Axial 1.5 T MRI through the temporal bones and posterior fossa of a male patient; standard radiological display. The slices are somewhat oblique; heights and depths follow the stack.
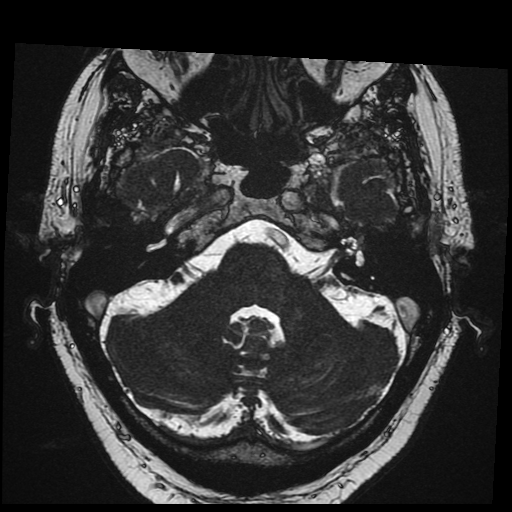
High-resolution T2-weighted (FIESTA), slice 36 of 64 (counted upward, 0.5 mm apart).
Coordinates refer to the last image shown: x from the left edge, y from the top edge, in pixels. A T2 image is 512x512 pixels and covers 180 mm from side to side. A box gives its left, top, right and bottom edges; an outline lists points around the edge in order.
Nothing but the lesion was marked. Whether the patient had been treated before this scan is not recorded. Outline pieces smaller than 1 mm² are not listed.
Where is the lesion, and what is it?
On the patient's left side there is a vestibular schwannoma: box x1=336, y1=250, x2=348, y2=258. Longest in-plane diameter 4.5 mm, perpendicular width 3.3 mm. The tumor's outline begins on this slice and continues upward.
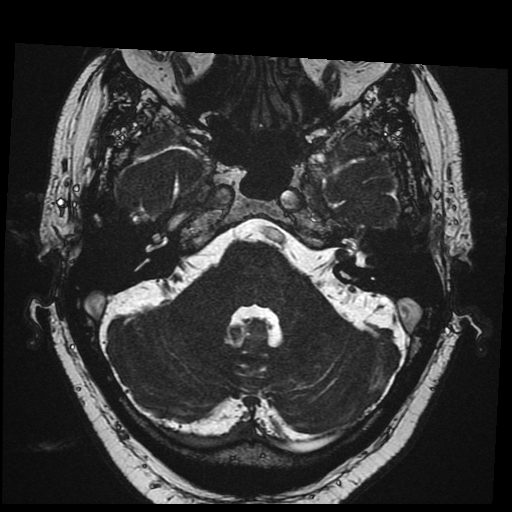
Slice 38 of 64, 1 mm higher.
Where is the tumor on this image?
Schwannoma, box x1=335, y1=249, x2=348, y2=261. Longest in-plane diameter 5.2 mm, perpendicular width 4.5 mm.
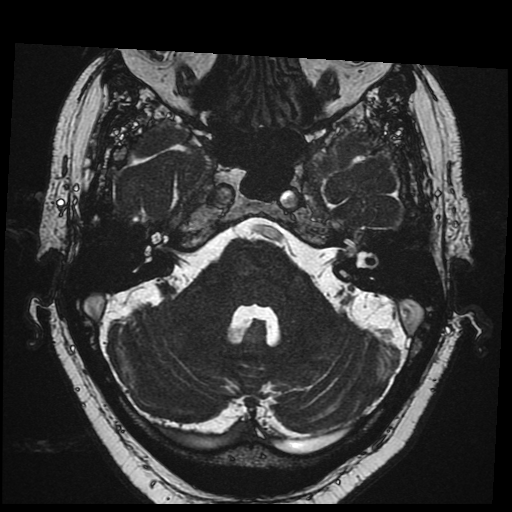
Slice 40 of 64, 1 mm higher.
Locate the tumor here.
Schwannoma, box x1=336, y1=250, x2=346, y2=260. Longest in-plane diameter 4.2 mm, perpendicular width 3.7 mm.
These levels pass through most of a left vestibular schwannoma that spans 3 mm from bottom to top.